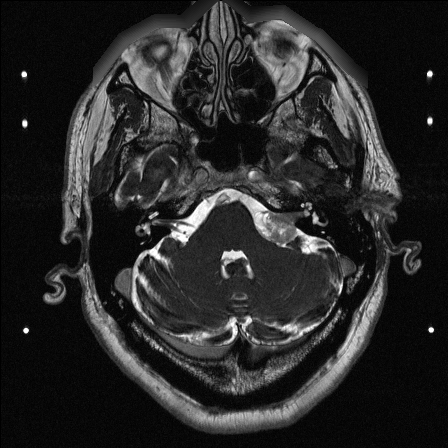
Axial MRI of the head at 1.5 T in a 68-year-old female patient, acquired for Gamma Knife radiosurgery planning. The patient's right is on the left of the image.
Thin-slice T2-weighted CISS image, slice 30/80 from the bottom; slice spacing 1.5 mm.
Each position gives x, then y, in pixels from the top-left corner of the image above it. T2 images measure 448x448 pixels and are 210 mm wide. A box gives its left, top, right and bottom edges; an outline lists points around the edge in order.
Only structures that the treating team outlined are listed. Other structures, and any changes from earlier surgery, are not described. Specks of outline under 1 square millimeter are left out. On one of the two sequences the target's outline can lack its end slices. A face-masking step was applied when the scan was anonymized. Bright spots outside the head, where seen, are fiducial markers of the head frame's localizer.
There is a left-sided vestibular schwannoma, outline [301, 221], [295, 225], [297, 232], [292, 241], [285, 244], [278, 243], [263, 237], [255, 228], [253, 219], [256, 212], [264, 210], [292, 214], [293, 216], [297, 216]. It measures 22 x 15 mm on this slice (longest diameter and the width at right angles to it).
Cochlea on the left, box left=300, top=202, right=313, bottom=210.
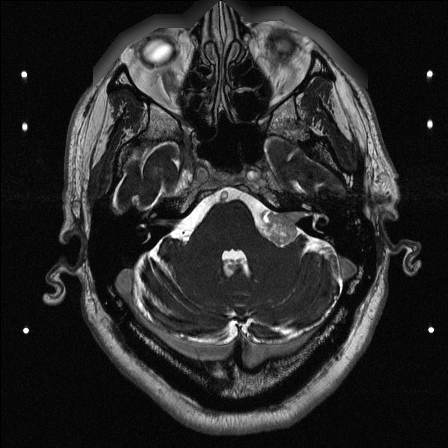
Slice 31 of 80, thin-slice T2-weighted CISS.
Tumor: outline [306, 214], [306, 216], [299, 219], [294, 224], [297, 231], [294, 240], [285, 246], [275, 243], [264, 237], [259, 232], [254, 222], [256, 215], [266, 210], [277, 213], [304, 212]. It measures 25 x 18 mm on this slice (longest diameter and the width at right angles to it).
Cochlea on the left, box left=302, top=203, right=311, bottom=210.
These levels pass through the middle part of the tumor, which is 18 mm tall in all.
The shortest distance from the tumor to the cochlea, over all slices, is 1.6 mm.